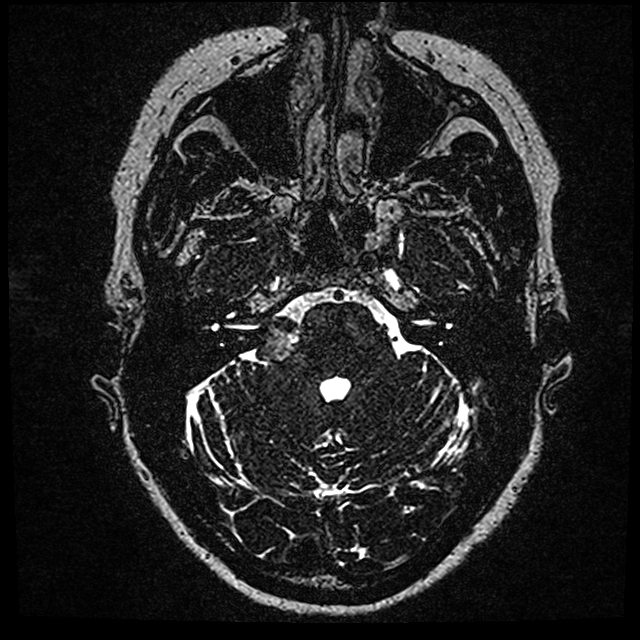
Routine clinical MRI of the inner ear region (axial, 1.5 T), female patient; right side of the patient on the left.
T2-weighted 3D SPACE, slice 40 of 72 (counted upward, 0.6 mm apart).
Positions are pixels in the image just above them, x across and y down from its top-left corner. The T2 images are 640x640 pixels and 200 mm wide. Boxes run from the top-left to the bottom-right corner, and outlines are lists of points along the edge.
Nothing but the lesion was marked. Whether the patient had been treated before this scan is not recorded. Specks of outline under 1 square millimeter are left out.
There is a right-sided acoustic neuroma (vestibular schwannoma), outline (295 320), (289 317), (277 317), (268 321), (258 331), (257 359), (259 361), (266 362), (271 359), (281 359), (297 352), (297 346), (302 337), (302 329). On this slice it is 17 mm along its longest axis and 13 mm across. Compared with the bright fluid it appears gray.
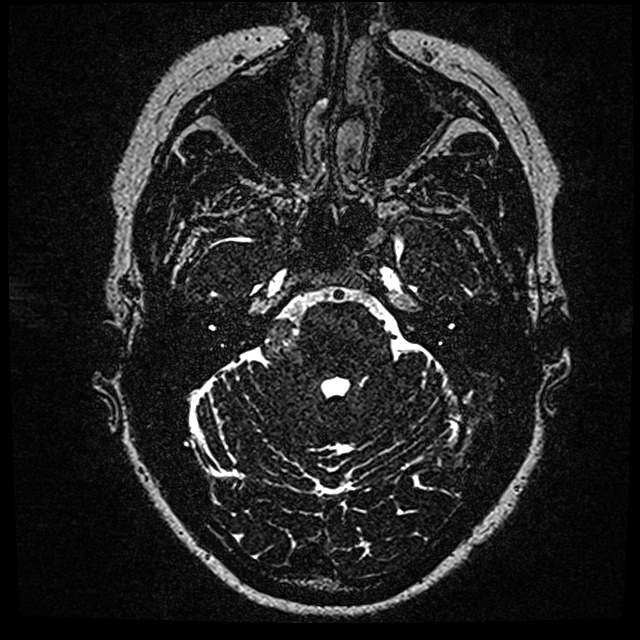
Slice 42 of 72, 1.2 mm higher.
Tumor: outline (275 319), (275 323), (265 339), (264 354), (274 365), (296 362), (301 358), (303 350), (302 332), (295 323), (290 320). On this slice it is 15 mm along its longest axis and 14 mm across.
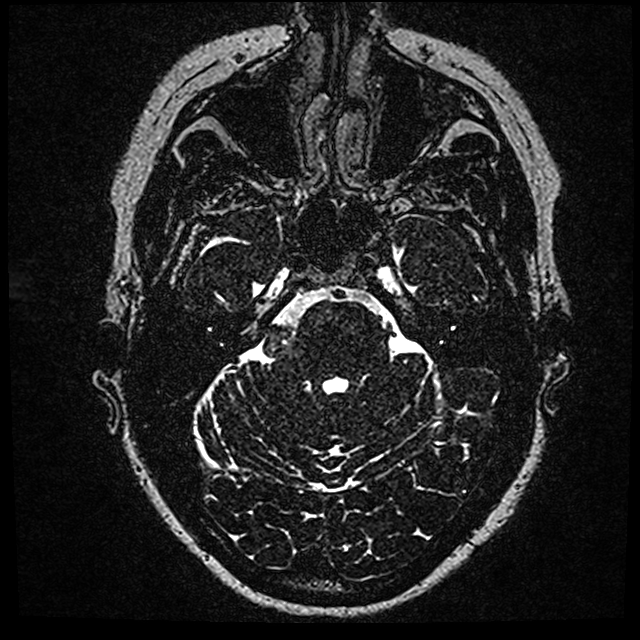
Slice 44 of 72, 1.2 mm higher.
Tumor: outline (295 329), (293 329), (291 326), (269 327), (264 346), (264 354), (267 357), (272 358), (286 357), (286 355), (289 354), (292 344), (296 339). On this slice it is 12 mm along its longest axis and 11 mm across.
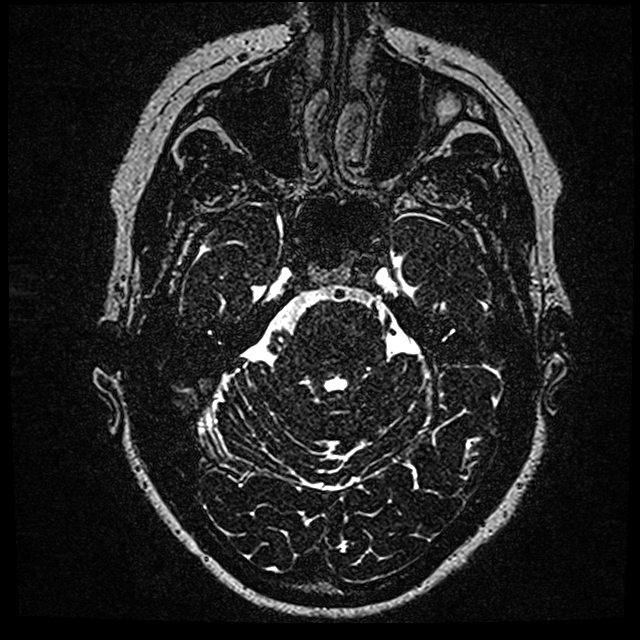
Slice 46 of 72, 1.2 mm higher.
Tumor: outline (289 333), (284 332), (284 331), (274 332), (274 334), (271 338), (271 354), (273 355), (273 357), (279 357), (281 354), (283 354), (283 352), (286 350), (286 348), (289 347), (290 342), (291 342), (291 338), (290 338). On this slice it is 9 mm along its longest axis and 6.4 mm across. Its signal is lower than that of CSF on this sequence.
These levels pass through the upper part of a right acoustic neuroma (vestibular schwannoma) that spans 15 mm from bottom to top.